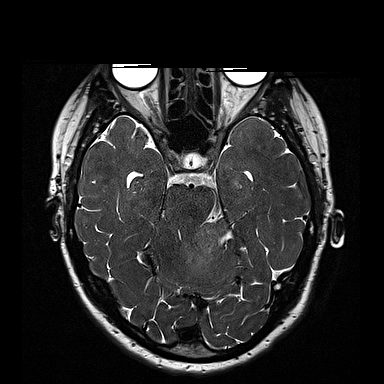
Axial 3 T MRI through the temporal bones and posterior fossa of a female patient; standard radiological display.
Slice 67 of 80, high-resolution T2-weighted (SPACE) (0.5 mm spacing, numbered from below).
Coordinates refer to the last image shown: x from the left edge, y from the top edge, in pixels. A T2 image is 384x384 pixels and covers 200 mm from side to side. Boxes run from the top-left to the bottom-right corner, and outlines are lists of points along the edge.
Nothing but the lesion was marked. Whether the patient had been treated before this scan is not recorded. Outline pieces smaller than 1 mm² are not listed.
Acoustic neuroma (vestibular schwannoma) on the left, box {"left": 192, "top": 219, "right": 227, "bottom": 254}. On this slice it is 22 mm along its longest axis and 14 mm across. It is darker than the cerebrospinal fluid.
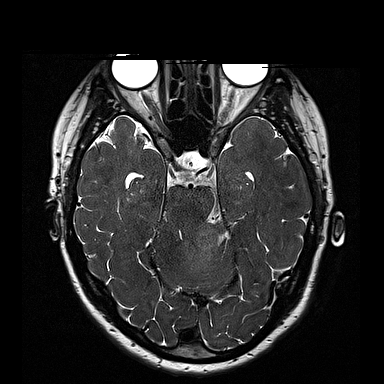
1 mm higher: slice 69/80.
Tumor: box {"left": 194, "top": 222, "right": 224, "bottom": 253}. On this slice it is 19 mm along its longest axis and 15 mm across. It is darker than the cerebrospinal fluid.
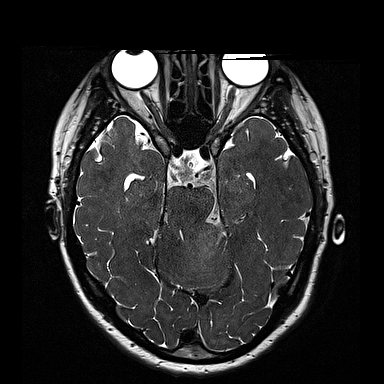
1 mm higher: slice 71/80.
Tumor: box {"left": 197, "top": 222, "right": 219, "bottom": 252}. On this slice it is 16 mm along its longest axis and 11 mm across. It is darker than the cerebrospinal fluid.
These levels pass through the upper part of a left acoustic neuroma (vestibular schwannoma) that spans 35 mm from bottom to top.